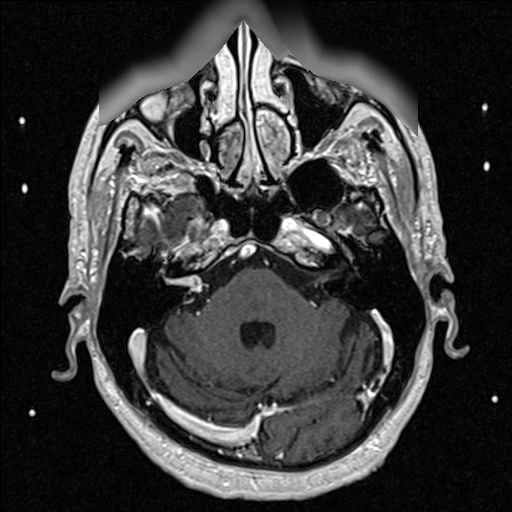
81-year-old male patient. Axial 1.5 T MRI through the skull base and posterior fossa, done to plan Gamma Knife treatment; right side of the patient on the left.
Contrast-enhanced T1-weighted, slice 42 of 160 (counted upward, 1 mm apart).
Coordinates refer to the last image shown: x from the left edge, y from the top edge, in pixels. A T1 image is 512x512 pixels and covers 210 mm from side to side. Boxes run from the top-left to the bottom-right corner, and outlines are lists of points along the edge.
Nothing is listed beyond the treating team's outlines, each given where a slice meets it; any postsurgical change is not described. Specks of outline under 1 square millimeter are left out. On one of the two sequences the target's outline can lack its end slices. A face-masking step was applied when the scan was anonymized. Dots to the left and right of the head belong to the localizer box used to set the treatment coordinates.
There is a right-sided vestibular schwannoma, outline [202,290], [199,292], [192,291], [191,287], [168,283], [165,280], [166,279], [177,279], [193,275], [197,276], [201,280]. Longest in-plane diameter 16 mm, perpendicular width 6.7 mm. It is bright after contrast.
The tumor is at its widest on T1 slice 42: 16 x 6.7 mm. Over all slices it is 7 mm tall, with a volume of 0.27 cm³.